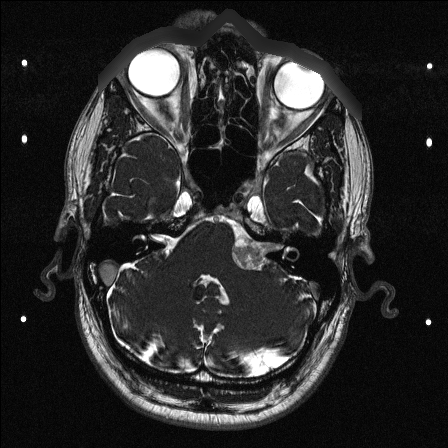
MRI through the posterior fossa, axial plane, 1.5 T. 62-year-old male patient; planning study for stereotactic radiosurgery. Anterior is up and the patient's left is on the viewer's right.
Thin-slice T2-weighted CISS image, slice 39/80 from the bottom; slice spacing 1.5 mm.
Findings:
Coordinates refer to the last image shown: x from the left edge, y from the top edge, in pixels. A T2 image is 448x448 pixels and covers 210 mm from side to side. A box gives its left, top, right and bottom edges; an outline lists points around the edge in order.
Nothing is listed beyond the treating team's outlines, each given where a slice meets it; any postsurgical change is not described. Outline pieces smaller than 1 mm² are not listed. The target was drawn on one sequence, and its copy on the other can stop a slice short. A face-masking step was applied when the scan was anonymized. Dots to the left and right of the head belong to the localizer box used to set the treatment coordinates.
Vestibular schwannoma on the left, outline (280, 247), (278, 251), (266, 254), (258, 266), (249, 270), (239, 267), (233, 260), (232, 253), (233, 243), (240, 234), (256, 241), (275, 243). On this slice it is 23 mm along its longest axis and 17 mm across.
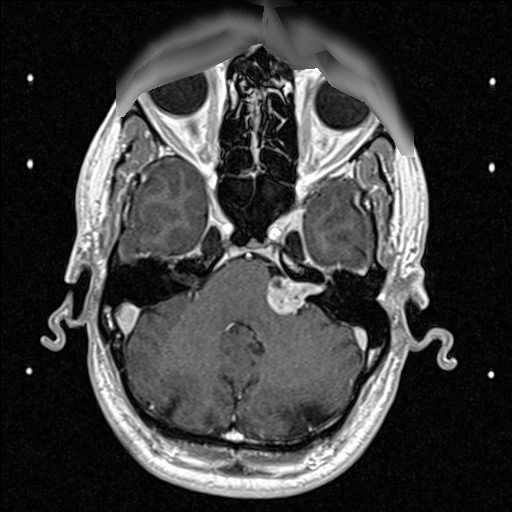
Nearly the same level, contrast-enhanced T1-weighted, slice 42/120.
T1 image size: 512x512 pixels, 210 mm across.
The tumor on this image: outline (267, 295), (269, 284), (277, 275), (295, 282), (306, 282), (318, 285), (323, 290), (317, 294), (306, 297), (297, 311), (286, 315), (276, 313), (269, 304). On this slice it is 23 mm along its longest axis and 16 mm across. The lesion enhances.
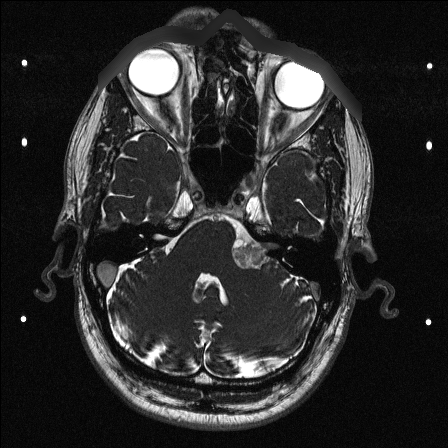
Thin-slice T2-weighted CISS, one slice higher (40/80).
The tumor on this image: outline (273, 252), (266, 254), (261, 265), (251, 269), (246, 269), (240, 268), (237, 265), (232, 254), (232, 245), (235, 239), (242, 233), (245, 235), (247, 234), (256, 240), (262, 241), (264, 244), (271, 245), (273, 249). On this slice it is 20 mm along its longest axis and 17 mm across.
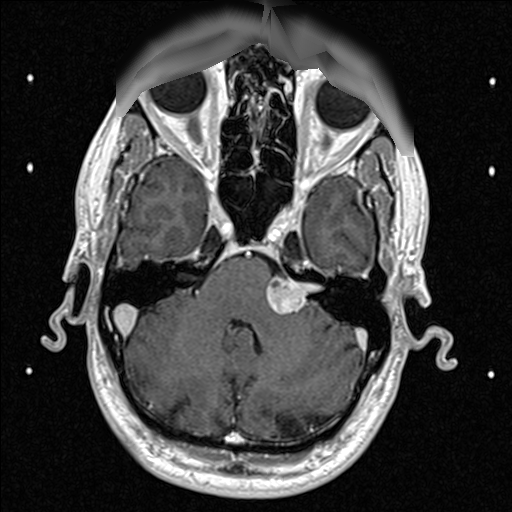
Nearly the same level, contrast-enhanced T1-weighted, slice 43/120.
The tumor on this image: outline (267, 298), (268, 286), (273, 275), (280, 272), (291, 280), (313, 283), (322, 287), (320, 292), (307, 295), (302, 308), (291, 313), (277, 313), (270, 307). On this slice it is 23 mm along its longest axis and 18 mm across.
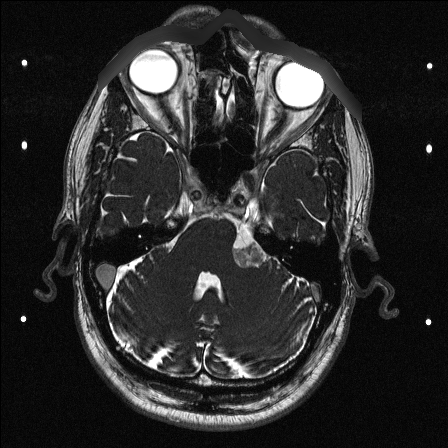
Thin-slice T2-weighted CISS, one slice higher (41/80).
The tumor on this image: outline (248, 268), (239, 267), (234, 260), (232, 252), (235, 240), (243, 230), (246, 229), (251, 231), (261, 246), (263, 253), (261, 264). On this slice it is 19 mm along its longest axis and 15 mm across.
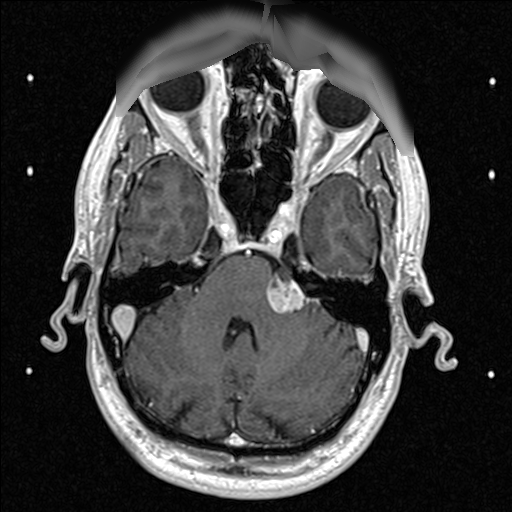
Nearly the same level, contrast-enhanced T1-weighted, slice 44/120.
The tumor on this image: outline (279, 269), (282, 269), (290, 275), (298, 284), (304, 295), (301, 309), (287, 314), (280, 314), (274, 311), (268, 300), (268, 286), (271, 279). On this slice it is 19 mm along its longest axis and 15 mm across. Enhancement is heterogeneous, with some poorly enhancing parts.
Summary:
Left vestibular schwannoma, 23 x 16 mm at its widest on T1, 20 mm craniocaudally; volume 2.6 cm³.